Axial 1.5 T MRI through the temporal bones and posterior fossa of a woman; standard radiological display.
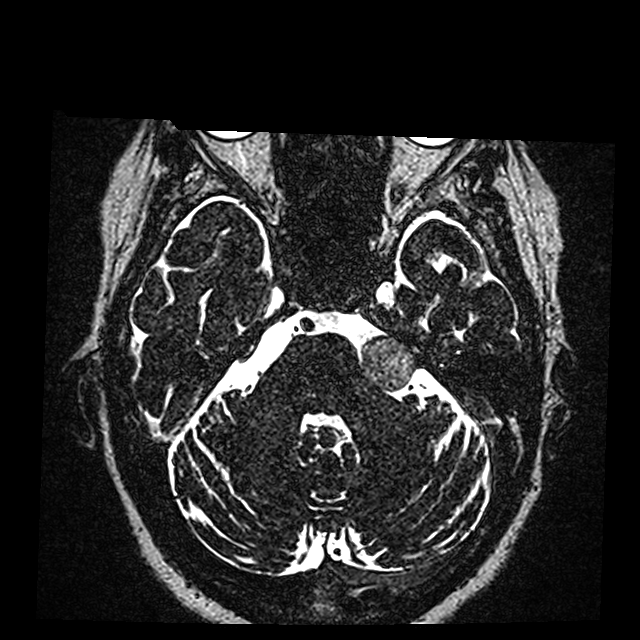
Slice 34 of 72, heavily T2-weighted (0.6 mm spacing, numbered from below).
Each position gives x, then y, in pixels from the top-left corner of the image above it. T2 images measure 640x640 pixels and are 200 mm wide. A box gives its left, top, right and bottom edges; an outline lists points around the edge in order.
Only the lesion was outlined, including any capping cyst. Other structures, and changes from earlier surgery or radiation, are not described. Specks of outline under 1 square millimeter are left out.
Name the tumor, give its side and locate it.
There is a left-sided vestibular schwannoma, outline (x=372, y=338), (x=363, y=345), (x=360, y=364), (x=366, y=381), (x=372, y=387), (x=382, y=391), (x=394, y=391), (x=404, y=387), (x=416, y=370), (x=416, y=361), (x=412, y=351), (x=393, y=336). On this slice it is 18 mm along its longest axis and 17 mm across. Compared with the bright fluid it appears gray.
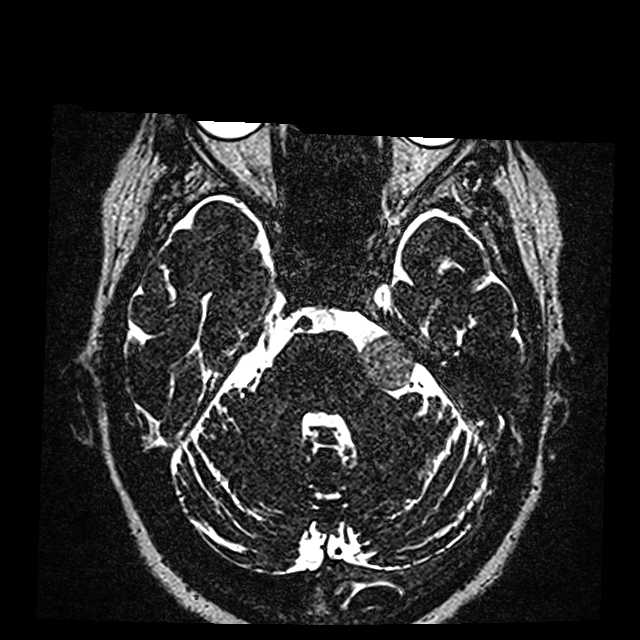
1.2 mm higher: slice 36/72.
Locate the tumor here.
Schwannoma, outline (x=385, y=335), (x=367, y=344), (x=361, y=352), (x=356, y=354), (x=356, y=359), (x=361, y=373), (x=370, y=385), (x=377, y=388), (x=400, y=390), (x=411, y=376), (x=414, y=357), (x=393, y=336). On this slice it is 18 mm along its longest axis and 17 mm across.
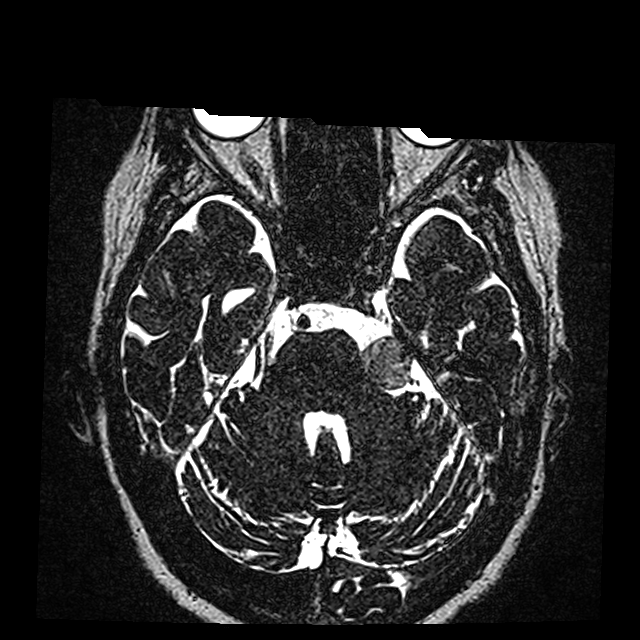
1.2 mm higher: slice 38/72.
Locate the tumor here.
Schwannoma, outline (x=382, y=337), (x=372, y=342), (x=363, y=351), (x=362, y=367), (x=365, y=376), (x=370, y=382), (x=378, y=387), (x=394, y=390), (x=408, y=383), (x=412, y=358), (x=408, y=350), (x=396, y=338). On this slice it is 17 mm along its longest axis and 16 mm across.
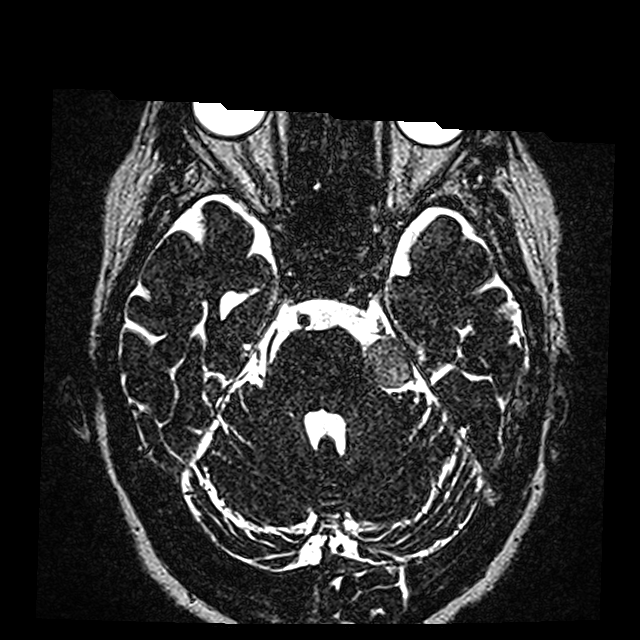
1.2 mm higher: slice 40/72.
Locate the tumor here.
Schwannoma, outline (x=368, y=347), (x=365, y=369), (x=372, y=381), (x=391, y=389), (x=401, y=388), (x=414, y=380), (x=412, y=361), (x=403, y=344), (x=393, y=339), (x=377, y=339). On this slice it is 18 mm along its longest axis and 15 mm across.
These levels pass through the upper part of a left vestibular schwannoma that spans 17 mm from bottom to top.